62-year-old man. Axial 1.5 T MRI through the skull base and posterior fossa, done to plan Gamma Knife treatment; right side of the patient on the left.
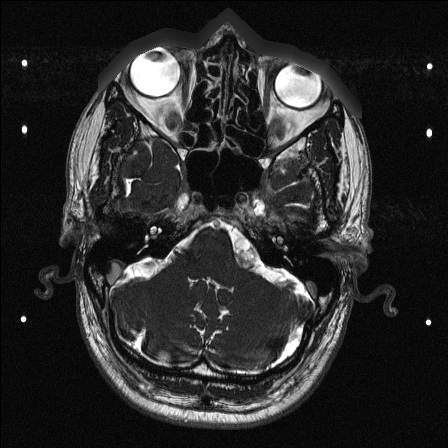
Slice 36 of 80, thin-slice T2-weighted CISS (1.5 mm spacing, numbered from below).
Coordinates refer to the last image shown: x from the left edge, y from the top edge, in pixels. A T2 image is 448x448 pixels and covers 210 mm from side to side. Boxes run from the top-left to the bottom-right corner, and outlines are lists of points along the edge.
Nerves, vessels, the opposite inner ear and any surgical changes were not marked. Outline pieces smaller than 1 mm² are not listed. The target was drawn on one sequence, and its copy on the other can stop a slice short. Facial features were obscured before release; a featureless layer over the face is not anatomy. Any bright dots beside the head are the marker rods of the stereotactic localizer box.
On the patient's left side there is a vestibular schwannoma: outline [247,268], [243,268], [240,266], [237,263], [235,259], [234,248], [235,244], [240,238], [246,238], [254,245], [259,254], [257,262], [254,265]. Longest in-plane diameter 15 mm, perpendicular width 11 mm.
This level passes through the lower part of the tumor, which is 20 mm tall in all.